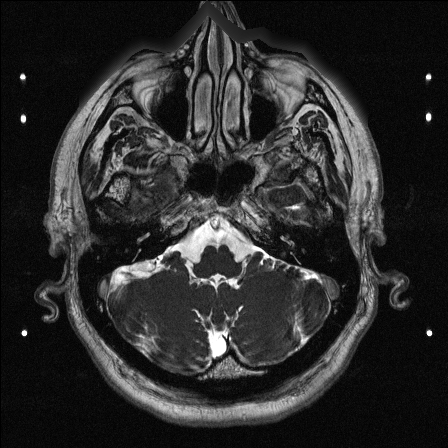
Axial MRI of the head at 1.5 T in a 67-year-old male patient, acquired for Gamma Knife radiosurgery planning. The patient's right is on the left of the image.
Slice 22 of 80, high-resolution T2-weighted (CISS) (1.5 mm spacing, numbered from below).
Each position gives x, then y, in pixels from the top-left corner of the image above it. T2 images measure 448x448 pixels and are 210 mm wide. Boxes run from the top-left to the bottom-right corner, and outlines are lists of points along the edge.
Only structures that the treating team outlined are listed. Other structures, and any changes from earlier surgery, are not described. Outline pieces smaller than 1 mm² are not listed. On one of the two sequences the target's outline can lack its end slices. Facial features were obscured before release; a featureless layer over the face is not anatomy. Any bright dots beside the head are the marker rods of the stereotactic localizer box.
The right cochlea: box {"x1": 142, "y1": 232, "x2": 150, "y2": 239}.
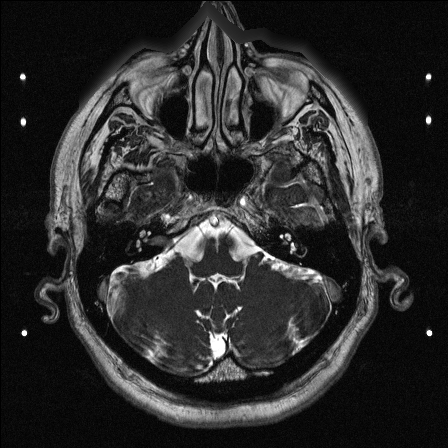
High-resolution T2-weighted (CISS), one slice higher (23/80).
There is a right-sided vestibular schwannoma, box {"x1": 159, "y1": 239, "x2": 173, "y2": 246}. On this slice it is 6.7 mm along its longest axis and 3.5 mm across.
The right cochlea: 2 parts, box {"x1": 140, "y1": 230, "x2": 146, "y2": 238}; box {"x1": 147, "y1": 231, "x2": 151, "y2": 236}.
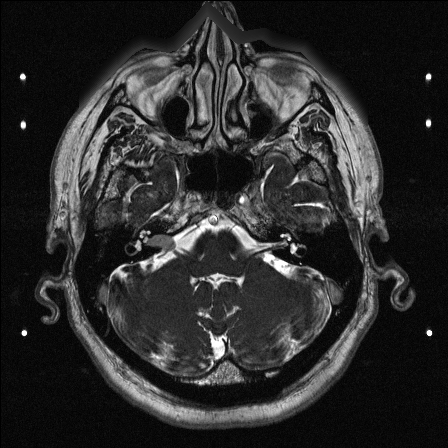
High-resolution T2-weighted (CISS), one slice higher (24/80).
Tumor: box {"x1": 146, "y1": 235, "x2": 175, "y2": 250}. On this slice it is 14 mm along its longest axis and 7.5 mm across. Compared with the bright fluid it appears gray.
The right cochlea: box {"x1": 139, "y1": 230, "x2": 151, "y2": 238}.
These levels pass through the lower part of the tumor, which is 7.5 mm tall in all.
At their closest over all slices, the outlines of the tumor and the cochlea are 1.8 mm apart.